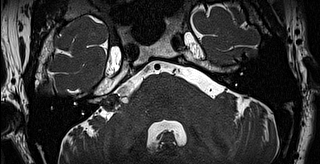
Routine MRI of the internal auditory meatuses and cerebellopontine angles, axial plane, 3 T, man. The patient's left is on the viewer's right.
Slice 49 of 80, T2-weighted 3D SPACE (0.5 mm spacing, numbered from below).
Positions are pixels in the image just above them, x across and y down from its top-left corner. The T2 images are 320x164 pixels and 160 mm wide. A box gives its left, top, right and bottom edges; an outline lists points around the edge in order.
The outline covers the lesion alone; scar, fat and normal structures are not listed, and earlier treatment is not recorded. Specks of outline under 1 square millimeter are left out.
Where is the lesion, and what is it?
Right vestibular schwannoma: box {"x1": 99, "y1": 95, "x2": 122, "y2": 112}. It measures 12 x 9.2 mm on this slice (longest diameter and the width at right angles to it). It is darker than the cerebrospinal fluid.
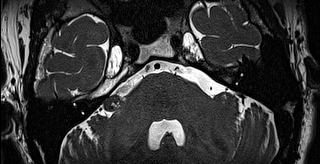
Slice 51 of 80.
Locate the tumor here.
Tumor: box {"x1": 103, "y1": 95, "x2": 124, "y2": 112}. It measures 11 x 9.1 mm on this slice (longest diameter and the width at right angles to it).
These levels pass through the middle part of the tumor, which is 12 mm tall in all.